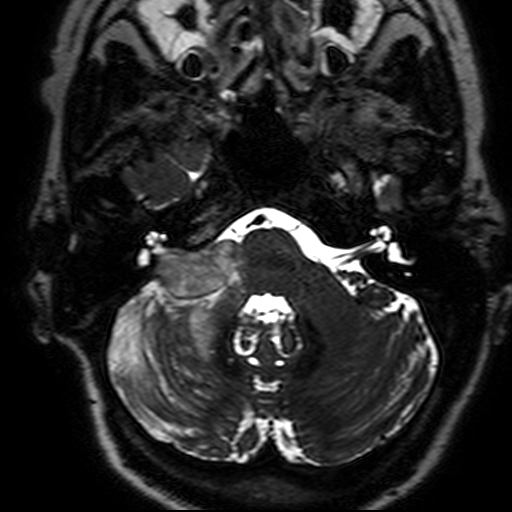
Axial MRI of the internal auditory canals at 3 T in a woman, from routine clinical care. The patient's right is on the left of the image. The plane is angled, so extents across slices are measured along the stack.
T2-weighted 3D DRIVE, slice 43 of 76 (counted upward, 0.5 mm apart).
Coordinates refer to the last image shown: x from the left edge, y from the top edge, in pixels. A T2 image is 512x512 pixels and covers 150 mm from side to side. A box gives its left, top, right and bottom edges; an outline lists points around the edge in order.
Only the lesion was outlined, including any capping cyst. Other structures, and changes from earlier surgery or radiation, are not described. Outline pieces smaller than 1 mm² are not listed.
There is a right-sided acoustic neuroma (vestibular schwannoma), outline (247, 255), (244, 248), (233, 239), (219, 240), (195, 252), (172, 249), (159, 257), (156, 274), (177, 299), (194, 300), (240, 283), (248, 269). Longest in-plane diameter 27 mm, perpendicular width 16 mm. Compared with the bright fluid it appears gray.
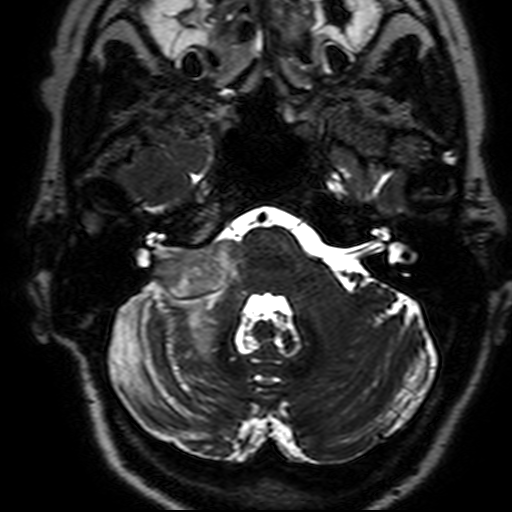
1 mm higher: slice 45/76.
Schwannoma, outline (249, 251), (232, 239), (216, 241), (198, 250), (171, 250), (169, 256), (161, 260), (155, 269), (155, 277), (176, 300), (202, 299), (231, 288), (249, 261). Longest in-plane diameter 28 mm, perpendicular width 16 mm.
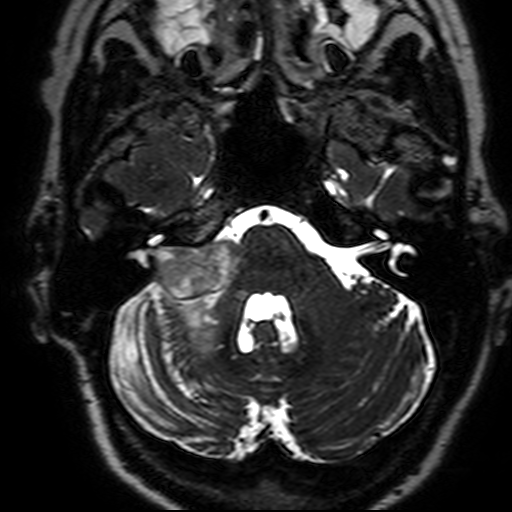
1 mm higher: slice 47/76.
Schwannoma, outline (248, 250), (229, 239), (212, 241), (199, 248), (166, 248), (171, 256), (160, 263), (158, 279), (175, 301), (195, 300), (219, 293), (228, 288), (246, 266). Longest in-plane diameter 28 mm, perpendicular width 17 mm.
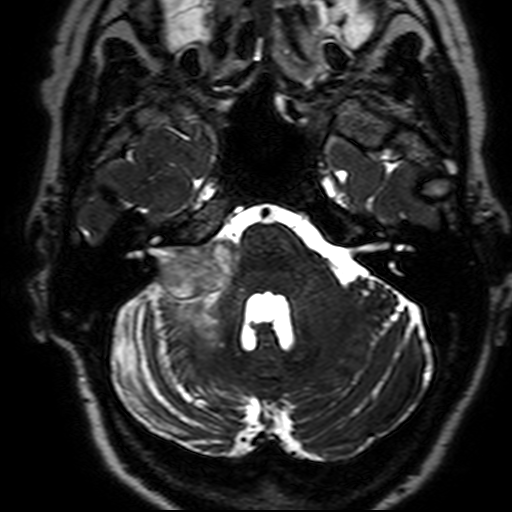
1 mm higher: slice 49/76.
Schwannoma, outline (240, 248), (233, 240), (220, 238), (198, 247), (177, 249), (173, 259), (160, 264), (160, 281), (166, 292), (179, 301), (219, 293), (236, 278), (240, 266). Longest in-plane diameter 25 mm, perpendicular width 17 mm. Compared with the bright fluid it appears gray.
These levels pass through the middle part of a right acoustic neuroma (vestibular schwannoma) that spans 18 mm from bottom to top.